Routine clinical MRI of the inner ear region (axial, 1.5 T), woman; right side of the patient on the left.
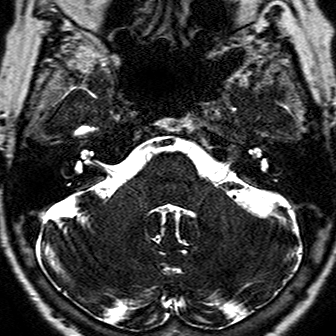
Slice 20 of 40, T2-weighted 3D DRIVE (0.7 mm spacing, numbered from below).
Findings:
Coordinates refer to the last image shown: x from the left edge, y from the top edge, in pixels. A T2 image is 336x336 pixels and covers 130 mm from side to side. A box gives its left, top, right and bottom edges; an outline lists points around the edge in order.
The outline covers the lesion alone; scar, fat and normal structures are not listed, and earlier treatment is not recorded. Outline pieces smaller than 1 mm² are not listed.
Left vestibular schwannoma: box [232, 156, 253, 173]. On this slice it is 9.3 mm along its longest axis and 4.4 mm across.
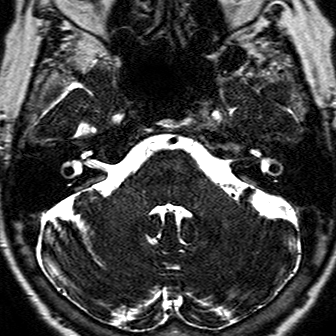
Slice 22 of 40.
The tumor on this image: box [230, 160, 252, 170]. On this slice it is 8.8 mm along its longest axis and 4 mm across.
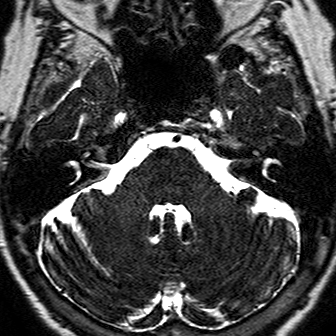
Slice 24 of 40.
The tumor on this image: box [230, 159, 251, 169]. On this slice it is 8.3 mm along its longest axis and 3.8 mm across.
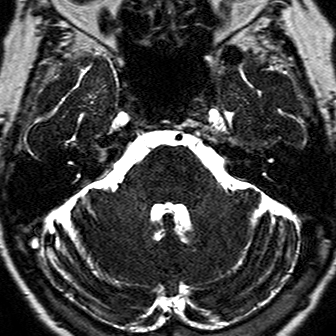
Slice 26 of 40.
The tumor on this image: 2 parts, box [245, 163, 251, 167]; box [235, 163, 241, 167]. This slice clips the upper edge of the tumor.
IMPRESSION:
These levels pass through most of a left vestibular schwannoma that spans 5.6 mm from bottom to top.